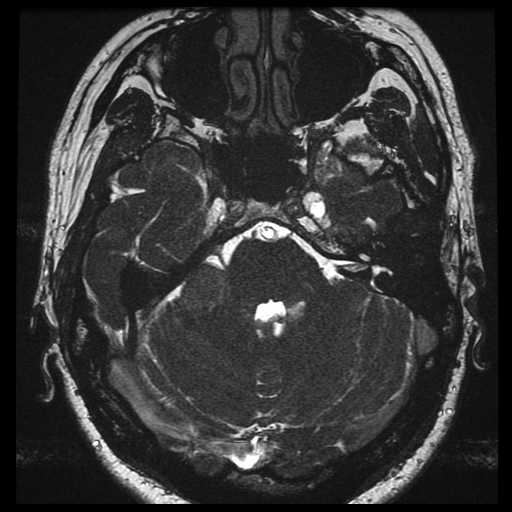
Axial 1.5 T MRI through the temporal bones and posterior fossa of a male patient; standard radiological display.
FIESTA, slice 42 of 64 (counted upward, 0.5 mm apart).
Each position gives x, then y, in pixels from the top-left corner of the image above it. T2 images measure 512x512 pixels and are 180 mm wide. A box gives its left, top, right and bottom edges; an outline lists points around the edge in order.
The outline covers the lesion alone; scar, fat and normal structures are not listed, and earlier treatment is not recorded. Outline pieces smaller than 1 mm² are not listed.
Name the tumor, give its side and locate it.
Right vestibular schwannoma (acoustic neuroma): outline (223,270), (208,263), (201,263), (186,277), (181,289), (180,301), (188,315), (205,315), (222,306), (227,296), (227,281). It measures 20 x 16 mm on this slice (longest diameter and the width at right angles to it). Compared with the bright fluid it appears gray.
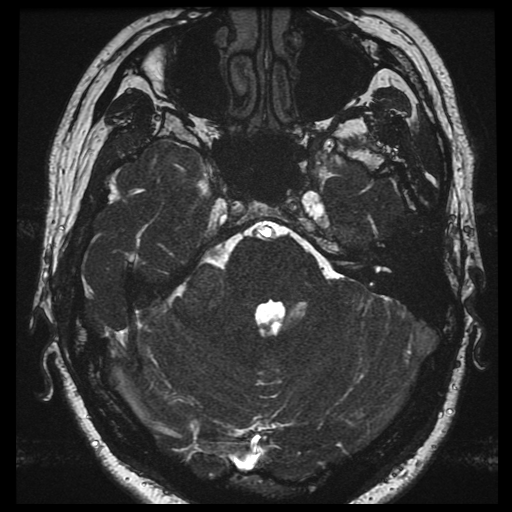
Slice 44 of 64, 1 mm higher.
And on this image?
The tumor on this image: outline (213,264), (203,263), (197,266), (187,282), (182,302), (184,311), (192,317), (206,318), (212,316), (225,304), (227,296), (225,273). It measures 20 x 16 mm on this slice (longest diameter and the width at right angles to it).
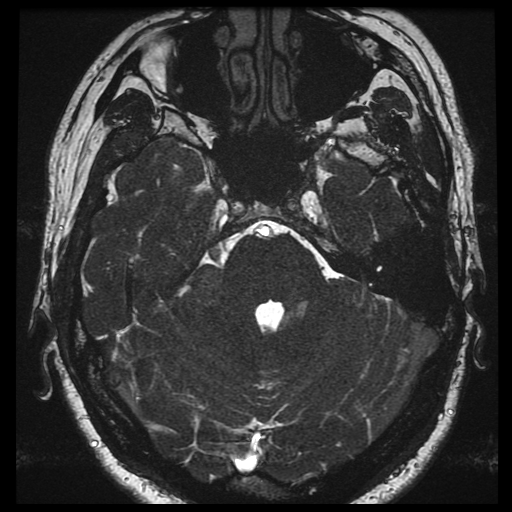
Slice 46 of 64, 1 mm higher.
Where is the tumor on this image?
The tumor on this image: outline (203,263), (197,268), (197,271), (188,283), (188,294), (194,304), (200,307), (211,307), (218,301), (222,293), (223,273), (214,264). It measures 16 x 12 mm on this slice (longest diameter and the width at right angles to it). It is darker than the cerebrospinal fluid.
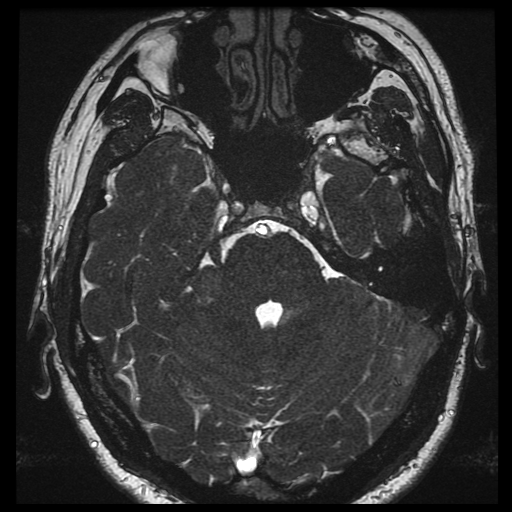
Slice 48 of 64, 1 mm higher.
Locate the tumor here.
The tumor on this image: outline (212,265), (207,265), (202,270), (199,270), (194,277), (193,281), (194,293), (199,298), (199,300), (218,298), (222,291), (223,286), (222,273). It measures 13 x 11 mm on this slice (longest diameter and the width at right angles to it). Its signal is lower than that of CSF on this sequence.
These levels pass through the upper part of the tumor, which is 20 mm tall in all.